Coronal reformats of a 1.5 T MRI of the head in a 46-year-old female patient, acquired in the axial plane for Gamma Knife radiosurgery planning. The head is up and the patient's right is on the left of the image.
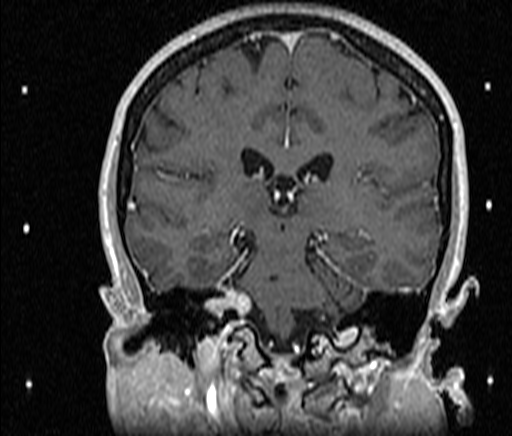
Coronal view, contrast-enhanced T1-weighted.
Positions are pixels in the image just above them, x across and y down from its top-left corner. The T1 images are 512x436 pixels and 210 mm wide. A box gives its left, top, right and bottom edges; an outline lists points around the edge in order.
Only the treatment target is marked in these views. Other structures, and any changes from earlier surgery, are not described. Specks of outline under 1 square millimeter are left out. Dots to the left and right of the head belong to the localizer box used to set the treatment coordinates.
Right vestibular schwannoma: box {"left": 204, "top": 289, "right": 251, "bottom": 317}. It measures 19 mm from side to side and 11 mm from top to bottom in this plane. The lesion enhances fairly homogeneously.
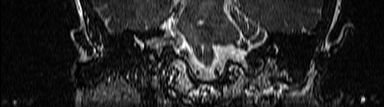
High-resolution T2-weighted, same coronal plane.
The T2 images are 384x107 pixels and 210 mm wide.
Schwannoma, box {"left": 148, "top": 31, "right": 183, "bottom": 52}. It measures 19 mm from side to side and 11 mm from top to bottom in this plane. Compared with the bright fluid it appears gray.
From the outlines on all axial T1 slices, the tumor spans 21 mm from side to side, 10 mm from front to back and 12 mm from bottom to top; its volume is 0.81 cm³.